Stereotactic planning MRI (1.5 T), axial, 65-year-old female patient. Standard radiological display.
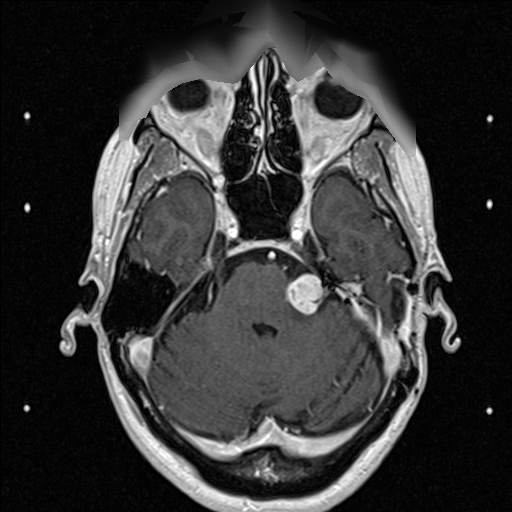
Post-gadolinium T1-weighted image, slice 41/120 from the bottom; slice spacing 1.5 mm.
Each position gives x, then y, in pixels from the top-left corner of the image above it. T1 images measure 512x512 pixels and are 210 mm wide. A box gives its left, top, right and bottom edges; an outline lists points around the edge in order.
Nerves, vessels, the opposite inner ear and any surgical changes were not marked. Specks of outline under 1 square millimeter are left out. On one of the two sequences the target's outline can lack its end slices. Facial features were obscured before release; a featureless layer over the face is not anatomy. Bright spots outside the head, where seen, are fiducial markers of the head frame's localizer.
On the patient's left side there is a vestibular schwannoma: outline (x=304, y=314), (x=290, y=303), (x=286, y=296), (x=286, y=291), (x=291, y=282), (x=302, y=275), (x=306, y=274), (x=315, y=275), (x=321, y=281), (x=324, y=290), (x=323, y=296), (x=318, y=301), (x=317, y=308), (x=314, y=313), (x=308, y=315). On this slice it is 17 mm along its longest axis and 15 mm across. It enhances strongly and fairly evenly.
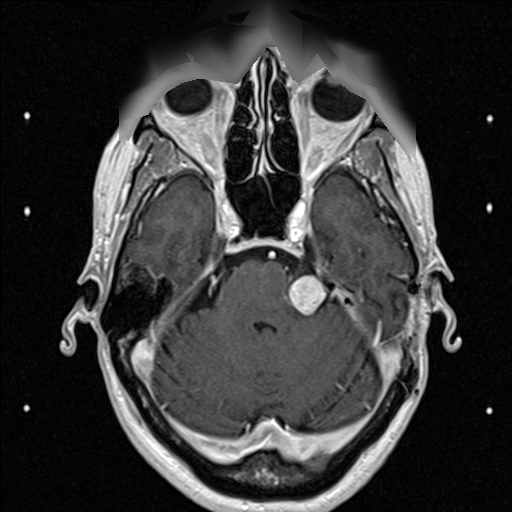
Next slice up, post-gadolinium T1-weighted (42 of 120).
The tumor on this image: outline (x=288, y=295), (x=291, y=285), (x=304, y=276), (x=315, y=277), (x=321, y=282), (x=326, y=293), (x=324, y=300), (x=313, y=314), (x=308, y=316), (x=301, y=313), (x=291, y=304). On this slice it is 16 mm along its longest axis and 16 mm across.
These levels pass through the upper part of the tumor, which is 24 mm tall in all.